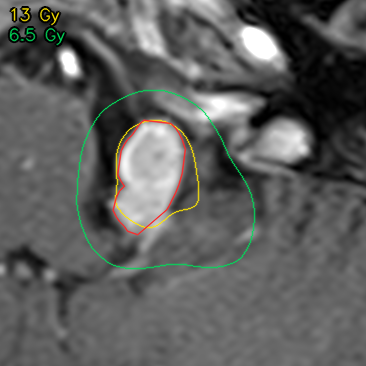
Gamma Knife treatment plan for a 48-year-old woman, shown on enlarged axial MRI (50 mm across). The patient's right is on the left of the image.
Contrast-enhanced T1-weighted, lower part of the target.
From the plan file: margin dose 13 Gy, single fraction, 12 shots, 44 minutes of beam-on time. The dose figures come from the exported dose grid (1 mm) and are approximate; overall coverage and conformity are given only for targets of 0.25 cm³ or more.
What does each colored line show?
Red: the target, a left acoustic neuroma (vestibular schwannoma). Yellow: the 13 Gy prescription isodose line. Green: the 6.5 Gy line, half the prescription. The prescription line covers about 94% of the target on this slice.
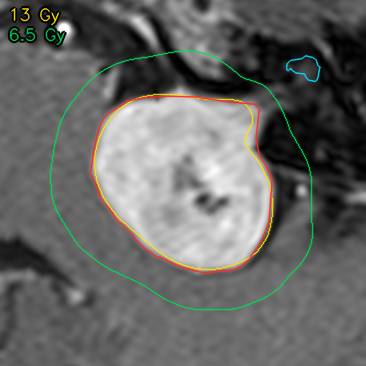
Contrast-enhanced T1-weighted, largest cross-section of the target.
Cyan: the left cochlea. The prescription line covers about 94% of the target on this slice. On this slice the 6.5 Gy line does not reach the cochlea.
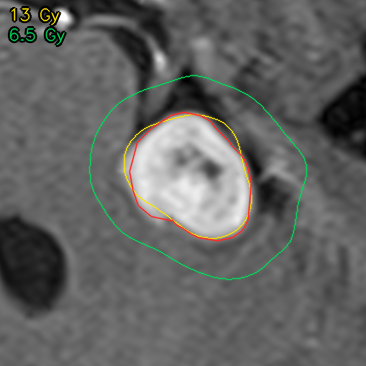
Contrast-enhanced T1-weighted, upper part of the target.
The prescription line covers about 95% of the target on this slice.
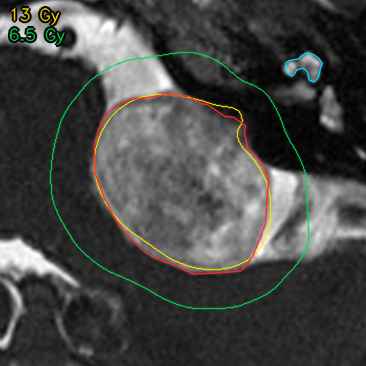
Thin-slice T2-weighted CISS, level of the cochlea.
The prescription line covers about 95% of the target on this slice. On this slice the 6.5 Gy line does not reach the cochlea.
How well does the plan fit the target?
The target volume is 6.2 cm³ and the prescription isodose volume is 6.2 cm³. Coverage is about 94% and selectivity about 0.95, for a Paddick conformity index of about 0.90. The gradient index is about 2.6. The maximum dose is about 26 Gy, so the prescription falls on the 50% isodose.
Whole-cochlea dose: mean ~3.1 Gy, maximum ~4.1 Gy.